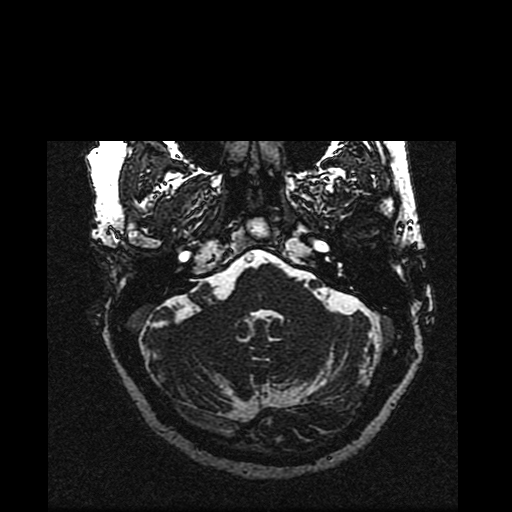
Routine MRI of the internal auditory meatuses and cerebellopontine angles, axial plane, 1.5 T, female patient. The patient's left is on the viewer's right. The slices are somewhat oblique; heights and depths follow the stack.
Heavily T2-weighted 3D FIESTA image, slice 48/116 from the bottom; slice spacing 0.4 mm.
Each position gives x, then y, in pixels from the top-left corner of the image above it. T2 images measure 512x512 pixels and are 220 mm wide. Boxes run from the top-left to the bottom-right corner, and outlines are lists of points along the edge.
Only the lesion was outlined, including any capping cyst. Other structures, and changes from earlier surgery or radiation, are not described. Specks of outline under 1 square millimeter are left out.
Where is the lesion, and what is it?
On the patient's right side there is an acoustic neuroma (vestibular schwannoma): box left=201, top=281, right=211, bottom=294. It measures 5.9 x 4.7 mm on this slice (longest diameter and the width at right angles to it).
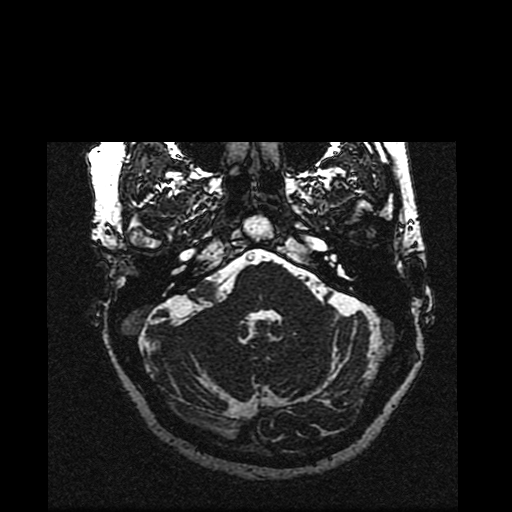
Slice 51 of 116, 1.2 mm higher.
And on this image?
The tumor on this image: outline [203, 280], [201, 282], [201, 284], [198, 286], [197, 292], [200, 293], [202, 296], [204, 296], [205, 299], [209, 299], [213, 303], [217, 303], [218, 299], [217, 299], [217, 296], [215, 293], [216, 282], [214, 280]. It measures 12 x 9.1 mm on this slice (longest diameter and the width at right angles to it). It is darker than the cerebrospinal fluid.
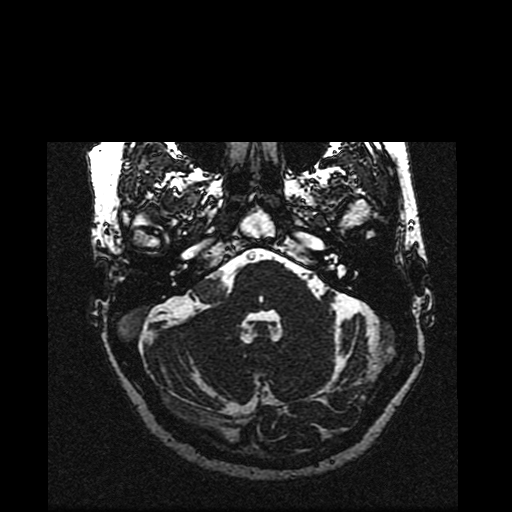
Slice 54 of 116, 1.2 mm higher.
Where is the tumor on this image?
The tumor on this image: outline [219, 269], [214, 269], [211, 274], [207, 275], [202, 281], [196, 283], [193, 286], [193, 290], [198, 293], [200, 299], [205, 304], [217, 305], [226, 298], [227, 285], [224, 282], [221, 282], [222, 272]. It measures 16 x 15 mm on this slice (longest diameter and the width at right angles to it). Its signal is lower than that of CSF on this sequence.
These levels pass through the lower part of the tumor, which is 22 mm tall in all.